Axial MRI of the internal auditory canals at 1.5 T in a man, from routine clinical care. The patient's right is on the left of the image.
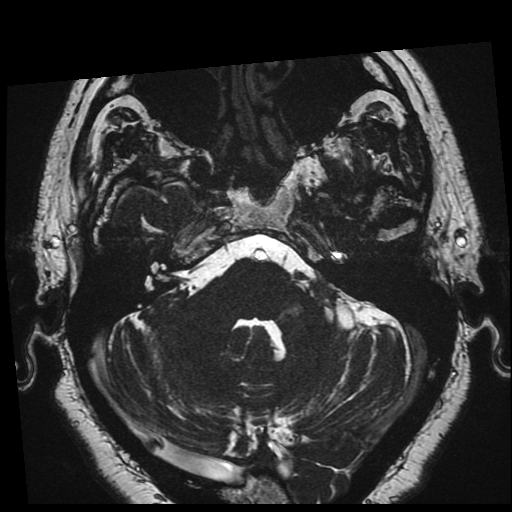
Slice 39 of 68, FIESTA (0.5 mm spacing, numbered from below).
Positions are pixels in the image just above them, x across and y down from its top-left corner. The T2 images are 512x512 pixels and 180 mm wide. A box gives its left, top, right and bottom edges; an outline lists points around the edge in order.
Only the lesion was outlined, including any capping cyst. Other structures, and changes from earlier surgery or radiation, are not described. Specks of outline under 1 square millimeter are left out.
Left vestibular schwannoma: 2 parts, box x1=311, y1=276, x2=336, y2=305; box x1=295, y1=272, x2=304, y2=279. Its signal is lower than that of CSF on this sequence.
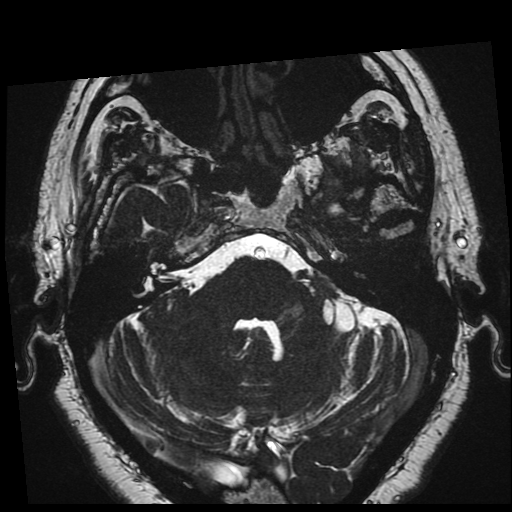
Slice 41 of 68.
Schwannoma, 2 parts, box x1=311, y1=273, x2=339, y2=299; box x1=296, y1=270, x2=307, y2=280. Compared with the bright fluid it appears gray.
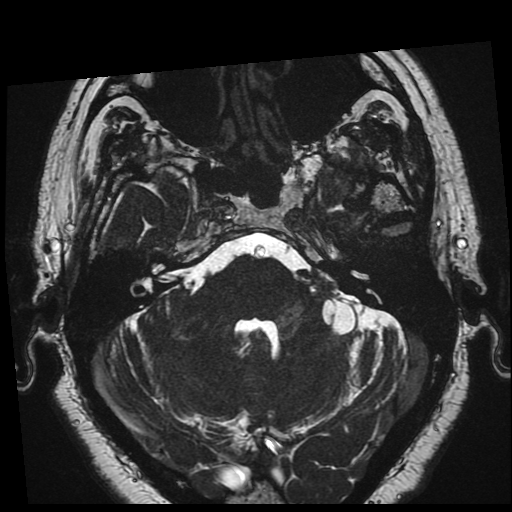
Slice 43 of 68.
Schwannoma, outline (x=296, y=270), (x=296, y=273), (x=298, y=275), (x=311, y=281), (x=313, y=288), (x=320, y=297), (x=324, y=298), (x=332, y=297), (x=333, y=282), (x=330, y=279), (x=321, y=276), (x=319, y=272), (x=311, y=272), (x=305, y=269). It measures 16 x 7.1 mm on this slice (longest diameter and the width at right angles to it). Compared with the bright fluid it appears gray.
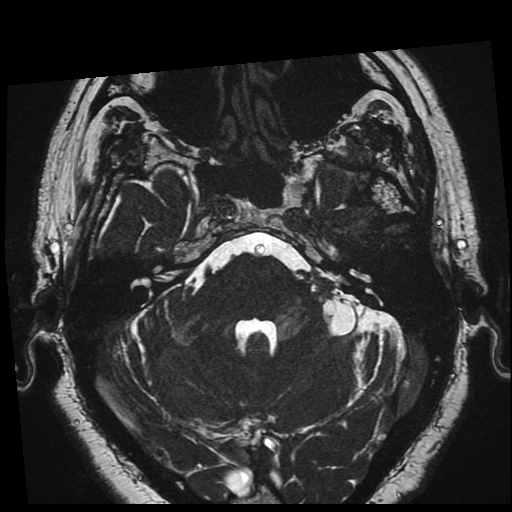
Slice 45 of 68.
Schwannoma, outline (x=297, y=269), (x=297, y=274), (x=300, y=274), (x=306, y=282), (x=313, y=280), (x=316, y=282), (x=317, y=293), (x=322, y=298), (x=328, y=301), (x=334, y=300), (x=332, y=293), (x=335, y=290), (x=335, y=284), (x=332, y=281), (x=324, y=278), (x=316, y=272), (x=307, y=273), (x=302, y=269). It measures 17 x 6.8 mm on this slice (longest diameter and the width at right angles to it).
These levels pass through the middle part of a left vestibular schwannoma that spans 16 mm from bottom to top.